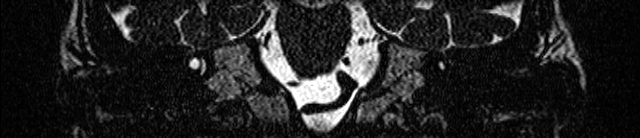
Coronal 1.5 T MRI through the temporal bones and posterior fossa of a male patient; standard radiological display. The slices were reformatted from a 3D acquisition.
T2-weighted, slice 24 of 100 (counted from the front, 0.4 mm apart).
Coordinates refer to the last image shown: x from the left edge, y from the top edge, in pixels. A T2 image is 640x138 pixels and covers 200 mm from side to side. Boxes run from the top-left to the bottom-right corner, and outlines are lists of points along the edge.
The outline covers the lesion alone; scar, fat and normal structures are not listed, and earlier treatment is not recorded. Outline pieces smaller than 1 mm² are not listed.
Left vestibular schwannoma (acoustic neuroma): box x1=360, y1=61, x2=381, y2=79. On this slice it is 7.5 mm along its longest axis and 5.5 mm across.
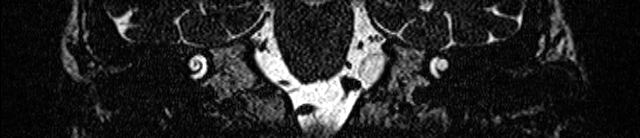
Slice 27 of 100.
Schwannoma, box x1=357, y1=52, x2=387, y2=84. On this slice it is 11 mm along its longest axis and 9.1 mm across.
These levels pass through the front part of the tumor, which measures 29 mm from front to back in all.